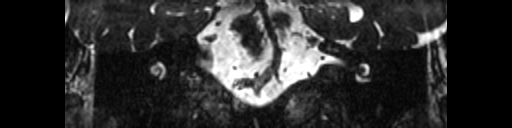
Routine MRI of the internal auditory meatuses and cerebellopontine angles, coronal plane, 1.5 T, man. The patient's left is on the viewer's right. These are multiplanar reformats.
Thin-slice T2-weighted CISS, slice 16 of 75 (counted from the front, 0.4 mm apart).
FINDINGS:
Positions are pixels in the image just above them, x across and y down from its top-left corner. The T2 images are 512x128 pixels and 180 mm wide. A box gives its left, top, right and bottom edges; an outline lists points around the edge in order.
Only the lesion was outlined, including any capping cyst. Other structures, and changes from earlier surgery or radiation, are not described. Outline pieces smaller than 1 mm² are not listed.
On the patient's right side there is an acoustic neuroma (vestibular schwannoma): outline [213, 61], [211, 60], [209, 50], [208, 49], [202, 49], [201, 52], [198, 53], [195, 57], [191, 57], [191, 61], [189, 63], [196, 63], [196, 64], [205, 65], [208, 63], [213, 63]. It measures 8.4 x 5.6 mm on this slice (longest diameter and the width at right angles to it).
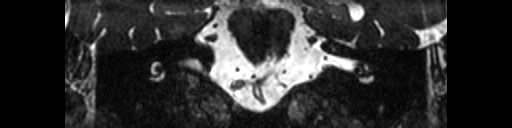
Slice 19 of 75, 1.2 mm further back.
The tumor on this image: outline [197, 39], [198, 43], [196, 45], [196, 49], [194, 51], [190, 51], [185, 56], [179, 57], [179, 68], [177, 70], [197, 71], [199, 75], [209, 75], [211, 72], [211, 66], [216, 63], [216, 48], [212, 44], [200, 43]. It measures 16 x 13 mm on this slice (longest diameter and the width at right angles to it). Compared with the bright fluid it appears gray.
Impression:
These levels pass through the front part of a right acoustic neuroma (vestibular schwannoma) that spans 24 mm from front to back.